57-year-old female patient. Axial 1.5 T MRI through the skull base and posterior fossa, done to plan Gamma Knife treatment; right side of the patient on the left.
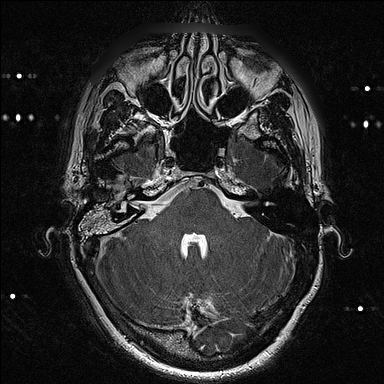
Thin-slice T2-weighted TSE, slice 9 of 20 (counted upward, 1.5 mm apart).
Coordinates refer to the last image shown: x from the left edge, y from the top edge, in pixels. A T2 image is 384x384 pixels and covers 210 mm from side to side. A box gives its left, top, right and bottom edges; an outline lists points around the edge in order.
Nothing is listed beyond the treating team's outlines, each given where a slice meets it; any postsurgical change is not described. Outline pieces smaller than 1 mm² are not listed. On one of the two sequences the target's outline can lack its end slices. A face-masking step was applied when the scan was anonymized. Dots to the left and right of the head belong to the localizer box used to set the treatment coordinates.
Right acoustic neuroma (vestibular schwannoma): box (x1=106 y1=172 x2=132 y2=202). On this slice it is 18 mm along its longest axis and 14 mm across. Compared with the bright fluid it appears gray.
The right cochlea: box (x1=127 y1=194 x2=135 y2=200).
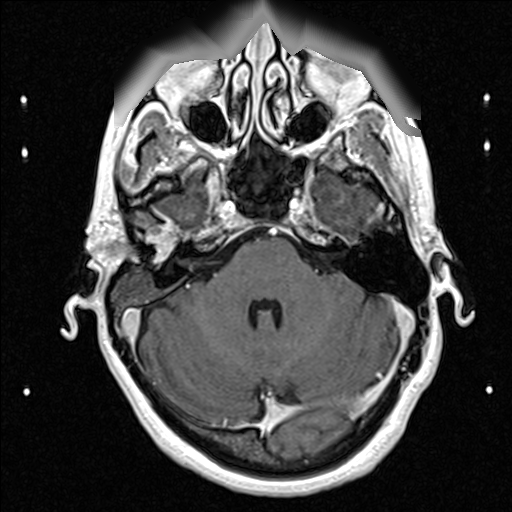
Post-gadolinium T1-weighted image at about the same level (slice 35 of 120).
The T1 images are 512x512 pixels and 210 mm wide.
The tumor on this image: box (x1=144 y1=223 x2=179 y2=263). On this slice it is 18 mm along its longest axis and 13 mm across. It is bright after contrast.
The right cochlea: box (x1=173 y1=251 x2=184 y2=259).
This level passes through the lower part of the tumor, which is 14 mm tall in all.
Over all slices, the tumor's outline comes within 1 mm of the cochlea's.